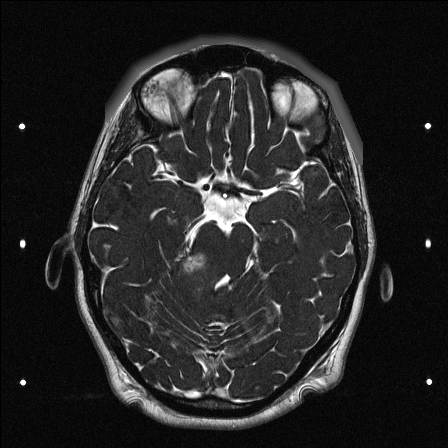
Stereotactic planning MRI (1.5 T), axial, 48-year-old female patient. Standard radiological display.
Slice 41 of 80, heavily T2-weighted 3D CISS (1.5 mm spacing, numbered from below).
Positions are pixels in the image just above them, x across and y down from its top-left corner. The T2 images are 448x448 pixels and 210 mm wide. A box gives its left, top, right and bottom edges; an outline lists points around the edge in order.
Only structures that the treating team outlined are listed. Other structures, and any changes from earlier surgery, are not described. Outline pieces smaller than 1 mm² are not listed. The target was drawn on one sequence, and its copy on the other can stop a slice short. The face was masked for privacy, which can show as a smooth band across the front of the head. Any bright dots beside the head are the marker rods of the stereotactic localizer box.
There is a right-sided vestibular schwannoma (acoustic neuroma), outline [205, 258], [205, 265], [198, 270], [190, 273], [187, 273], [183, 267], [186, 257], [200, 253], [202, 254]. On this slice it is 12 mm along its longest axis and 9.4 mm across. Compared with the bright fluid it appears gray.
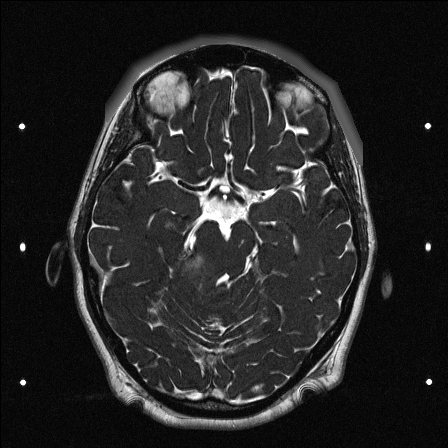
Slice 42 of 80, heavily T2-weighted 3D CISS.
Tumor: box left=194, top=256, right=202, bottom=266. On this slice it is 4.9 mm along its longest axis and 4.6 mm across.
These levels pass through the upper part of a right vestibular schwannoma (acoustic neuroma) that spans 32 mm from bottom to top.